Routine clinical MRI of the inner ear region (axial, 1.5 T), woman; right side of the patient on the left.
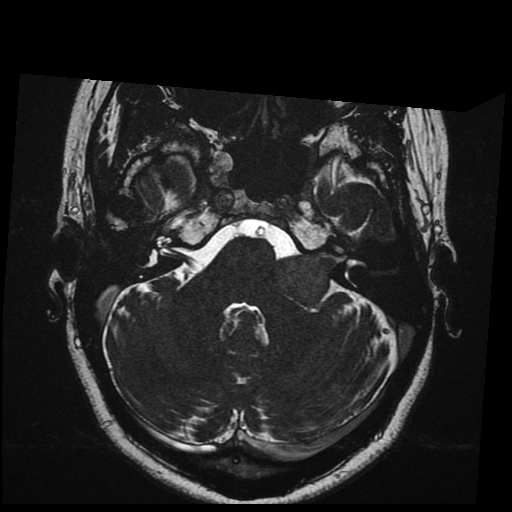
FIESTA image, slice 37/68 from the bottom; slice spacing 0.5 mm.
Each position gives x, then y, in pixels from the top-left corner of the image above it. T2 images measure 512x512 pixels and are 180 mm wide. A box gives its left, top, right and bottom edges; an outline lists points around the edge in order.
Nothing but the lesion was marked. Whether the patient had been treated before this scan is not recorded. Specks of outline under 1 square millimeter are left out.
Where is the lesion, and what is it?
There is a left-sided vestibular schwannoma, box (x1=275 y1=253 x2=336 y2=307). It measures 23 x 20 mm on this slice (longest diameter and the width at right angles to it). It is darker than the cerebrospinal fluid.
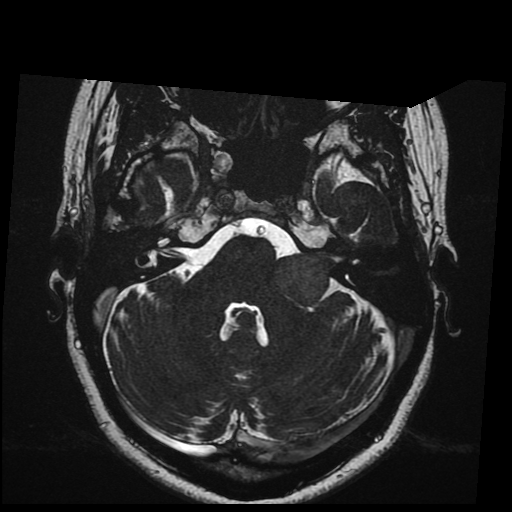
Slice 39 of 68, 1 mm higher.
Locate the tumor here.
The tumor on this image: box (x1=272 y1=252 x2=336 y2=307). It measures 24 x 20 mm on this slice (longest diameter and the width at right angles to it).
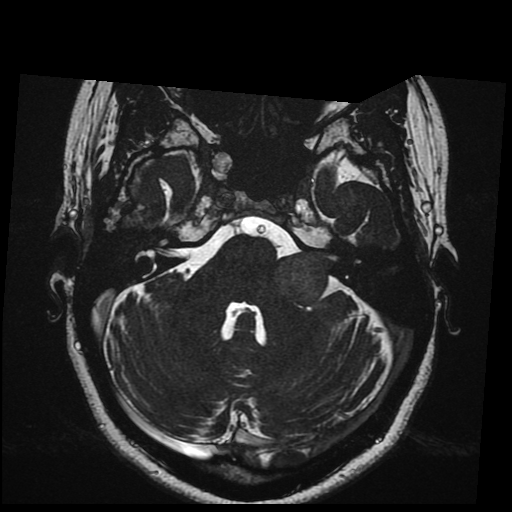
Slice 41 of 68, 1 mm higher.
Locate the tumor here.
The tumor on this image: box (x1=272 y1=252 x2=335 y2=306). It measures 23 x 20 mm on this slice (longest diameter and the width at right angles to it).
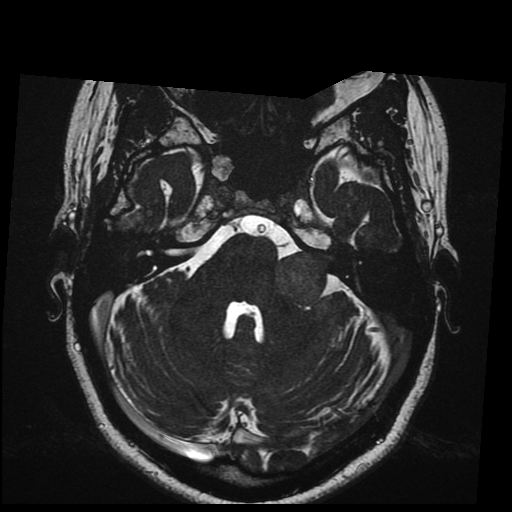
Slice 43 of 68, 1 mm higher.
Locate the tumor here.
The tumor on this image: box (x1=274 y1=251 x2=333 y2=305). It measures 23 x 20 mm on this slice (longest diameter and the width at right angles to it). Its signal is lower than that of CSF on this sequence.
These levels pass through the middle part of a left vestibular schwannoma that spans 20 mm from bottom to top.